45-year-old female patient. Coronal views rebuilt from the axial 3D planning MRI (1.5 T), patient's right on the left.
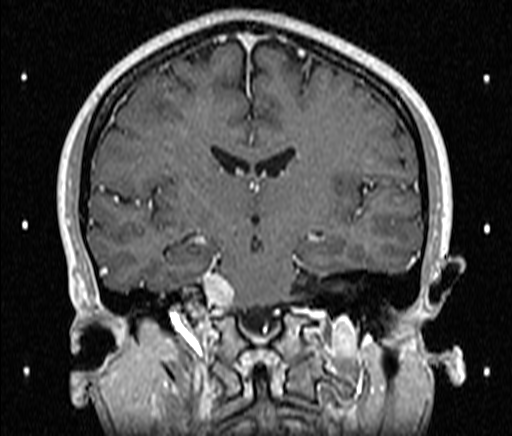
Post-gadolinium T1-weighted, coronal plane 1 of 3, front to back.
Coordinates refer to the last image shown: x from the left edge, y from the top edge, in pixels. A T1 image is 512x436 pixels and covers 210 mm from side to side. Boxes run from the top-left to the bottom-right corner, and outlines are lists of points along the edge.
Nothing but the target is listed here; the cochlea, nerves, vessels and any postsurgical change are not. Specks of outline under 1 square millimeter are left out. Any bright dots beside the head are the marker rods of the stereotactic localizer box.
Vestibular schwannoma on the right, box left=202, top=273, right=235, bottom=309. It measures 14 mm from side to side and 15 mm from top to bottom in this plane. The lesion enhances fairly homogeneously.
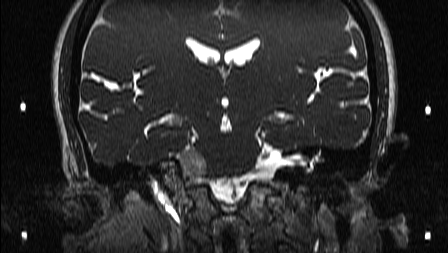
Heavily T2-weighted 3D CISS, same coronal plane.
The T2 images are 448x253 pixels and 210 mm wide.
The tumor on this image: box left=178, top=149, right=207, bottom=181. It measures 14 mm from side to side and 15 mm from top to bottom in this plane. Its signal is lower than that of CSF on this sequence.
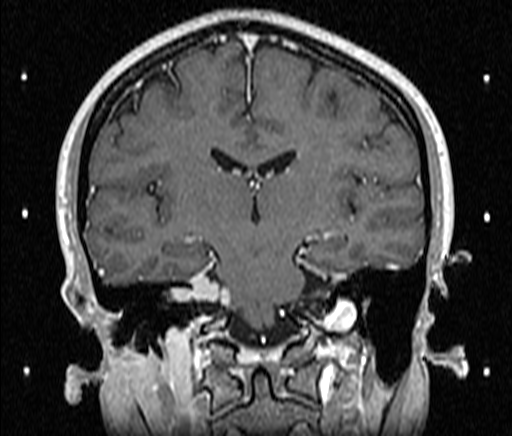
Post-gadolinium T1-weighted, coronal plane 2 of 3, front to back.
The tumor on this image: box left=171, top=273, right=231, bottom=306. It measures 25 mm from side to side and 14 mm from top to bottom in this plane. It enhances strongly and fairly evenly.
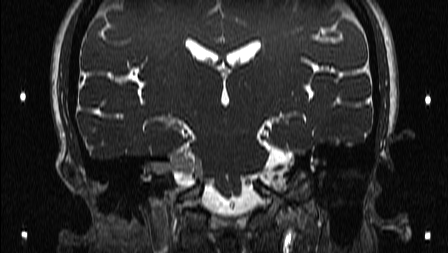
Heavily T2-weighted 3D CISS, same coronal plane.
The tumor on this image: box left=151, top=149, right=204, bottom=177. It measures 25 mm from side to side and 13 mm from top to bottom in this plane.
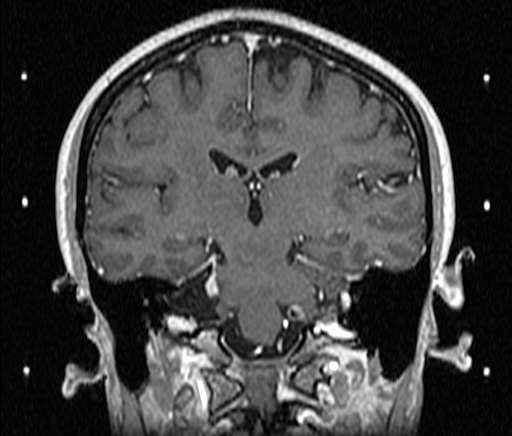
Post-gadolinium T1-weighted, coronal plane 3 of 3, front to back.
The tumor on this image: box left=206, top=269, right=219, bottom=297. It measures 5.3 mm from side to side and 11 mm from top to bottom in this plane. The lesion enhances fairly homogeneously.
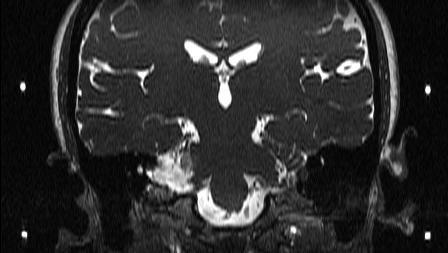
Heavily T2-weighted 3D CISS, same coronal plane.
The tumor on this image: box left=182, top=145, right=193, bottom=170. It measures 5.2 mm from side to side and 12 mm from top to bottom in this plane. Compared with the bright fluid it appears gray.
Overall extent on T1: 29 mm transverse, 19 mm anteroposterior, 20 mm craniocaudal. Volume 1.8 cm³.